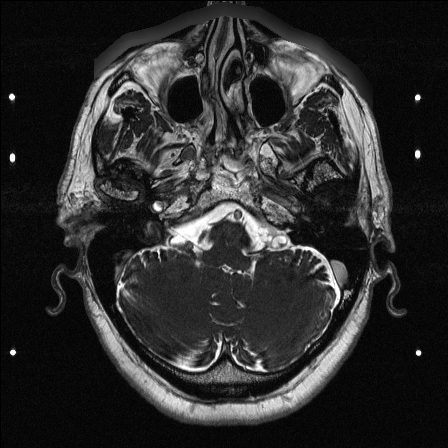
61-year-old man. Axial 1.5 T MRI through the skull base and posterior fossa, done to plan Gamma Knife treatment; right side of the patient on the left.
CISS, slice 36 of 80 (counted upward, 1.5 mm apart).
Findings:
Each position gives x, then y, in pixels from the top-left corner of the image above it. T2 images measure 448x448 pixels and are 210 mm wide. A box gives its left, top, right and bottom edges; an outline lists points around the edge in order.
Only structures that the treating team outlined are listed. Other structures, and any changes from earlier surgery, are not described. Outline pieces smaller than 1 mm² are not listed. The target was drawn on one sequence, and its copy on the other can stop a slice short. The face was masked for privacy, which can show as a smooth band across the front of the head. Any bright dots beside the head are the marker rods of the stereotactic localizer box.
On the patient's left side there is a vestibular schwannoma: box (x1=258 y1=226 x2=289 y2=250). Longest in-plane diameter 16 mm, perpendicular width 9.6 mm.
Impression:
This level passes through the lower part of the tumor, which is 15 mm tall in all.